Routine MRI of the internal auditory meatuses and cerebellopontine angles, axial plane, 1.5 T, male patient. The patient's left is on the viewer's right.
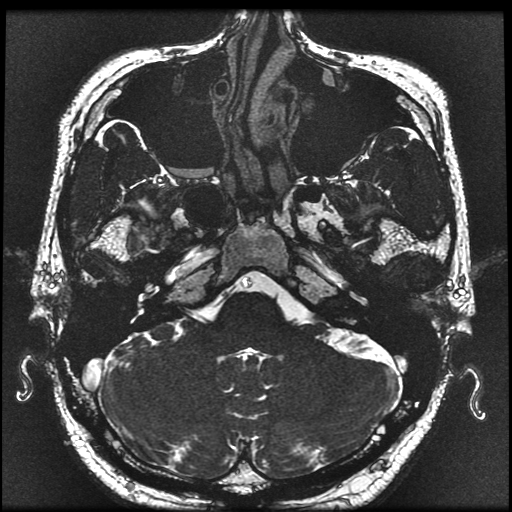
High-resolution T2-weighted (FIESTA), slice 31 of 64 (counted upward, 0.5 mm apart).
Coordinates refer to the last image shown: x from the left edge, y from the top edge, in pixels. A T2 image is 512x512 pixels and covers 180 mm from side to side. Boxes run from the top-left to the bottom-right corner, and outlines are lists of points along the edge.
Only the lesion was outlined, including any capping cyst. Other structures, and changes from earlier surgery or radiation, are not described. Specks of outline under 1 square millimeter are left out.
Vestibular schwannoma on the left, 2 parts, box left=324, top=300, right=340, bottom=311; box left=309, top=314, right=324, bottom=322. This slice clips the lower edge of the tumor.
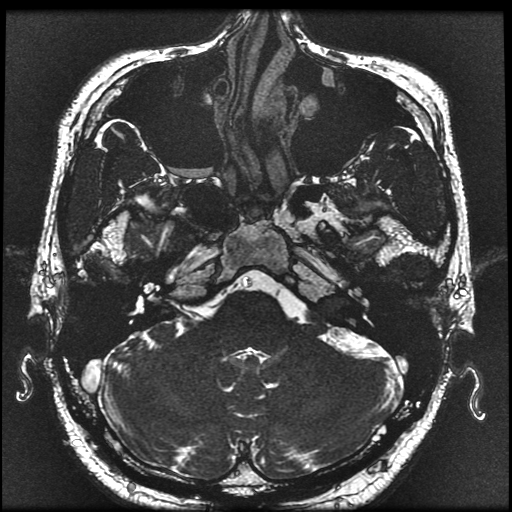
Slice 33 of 64.
The tumor on this image: box left=305, top=296, right=349, bottom=323. Longest in-plane diameter 16 mm, perpendicular width 9 mm. It is darker than the cerebrospinal fluid.
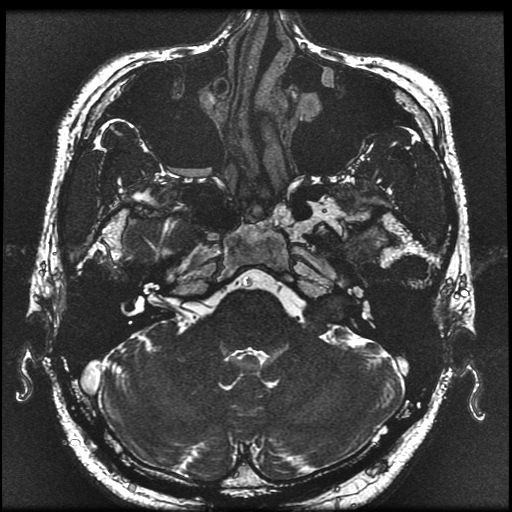
Slice 35 of 64.
The tumor on this image: box left=303, top=295, right=359, bottom=324. Longest in-plane diameter 20 mm, perpendicular width 9.6 mm. Its signal is lower than that of CSF on this sequence.
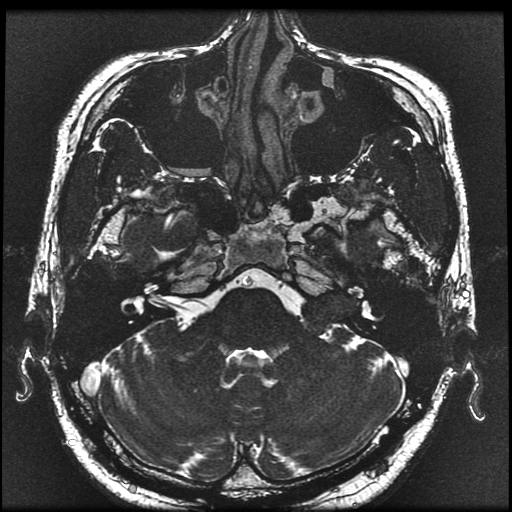
Slice 37 of 64.
The tumor on this image: box left=302, top=293, right=360, bottom=325. Longest in-plane diameter 21 mm, perpendicular width 11 mm. It is darker than the cerebrospinal fluid.
These levels pass through the lower part of the tumor, which is 12 mm tall in all.